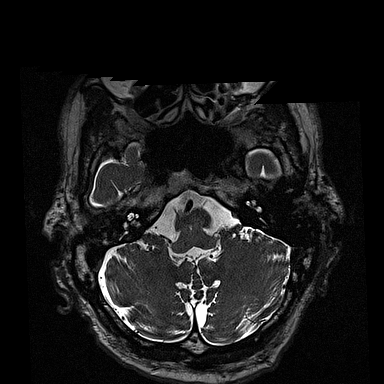
Routine MRI of the internal auditory meatuses and cerebellopontine angles, axial plane, 3 T, man. The patient's left is on the viewer's right.
High-resolution T2-weighted (SPACE), slice 29 of 72 (counted upward, 0.5 mm apart).
Findings:
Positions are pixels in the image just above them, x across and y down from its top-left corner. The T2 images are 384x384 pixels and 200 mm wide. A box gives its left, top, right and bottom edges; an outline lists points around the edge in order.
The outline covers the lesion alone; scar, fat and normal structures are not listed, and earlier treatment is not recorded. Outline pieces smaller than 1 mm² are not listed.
On the patient's left side there is an acoustic neuroma (vestibular schwannoma): box left=232, top=212, right=238, bottom=217. It measures 3.4 x 2.9 mm on this slice (longest diameter and the width at right angles to it). This is the lowest slice with a tumor outline.
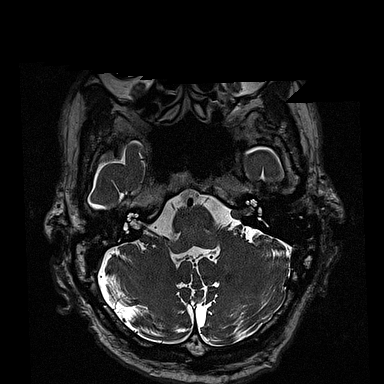
Slice 31 of 72.
Tumor: outline [250, 208], [246, 208], [243, 210], [233, 209], [231, 211], [231, 217], [236, 218], [236, 219], [242, 219], [242, 216], [247, 214], [249, 212]. It measures 11 x 6.6 mm on this slice (longest diameter and the width at right angles to it). It is darker than the cerebrospinal fluid.
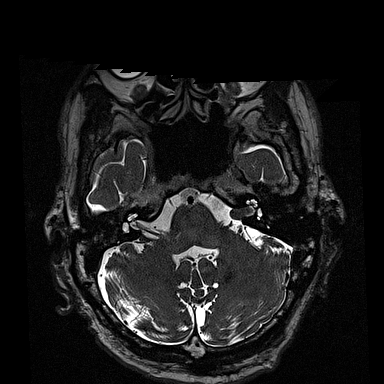
Slice 33 of 72.
Tumor: outline [253, 209], [251, 207], [244, 207], [244, 208], [240, 208], [240, 209], [234, 209], [233, 208], [230, 211], [230, 216], [235, 220], [239, 220], [243, 216], [245, 216], [247, 214], [250, 214], [253, 211]. It measures 12 x 6.8 mm on this slice (longest diameter and the width at right angles to it).
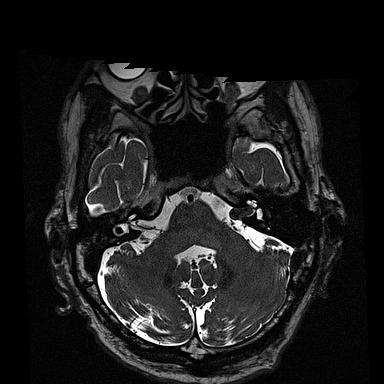
Slice 35 of 72.
Tumor: outline [253, 209], [251, 206], [248, 206], [245, 208], [237, 208], [237, 209], [232, 208], [232, 210], [230, 211], [230, 218], [236, 219], [236, 220], [242, 219], [242, 218], [246, 217], [247, 215], [252, 214]. It measures 13 x 7.1 mm on this slice (longest diameter and the width at right angles to it). Its signal is lower than that of CSF on this sequence.
Summary:
Left acoustic neuroma (vestibular schwannoma), 13 x 7.1 mm at its widest on T2, 6.5 mm craniocaudally; volume 0.25 cm³.